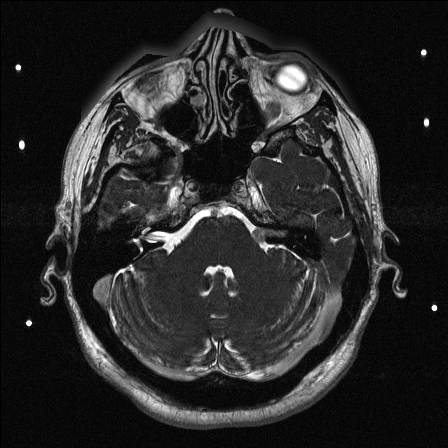
Axial MRI of the head at 1.5 T in a 51-year-old woman, acquired for Gamma Knife radiosurgery planning. The patient's right is on the left of the image.
Heavily T2-weighted 3D CISS, slice 25 of 80 (counted upward, 1.5 mm apart).
Findings:
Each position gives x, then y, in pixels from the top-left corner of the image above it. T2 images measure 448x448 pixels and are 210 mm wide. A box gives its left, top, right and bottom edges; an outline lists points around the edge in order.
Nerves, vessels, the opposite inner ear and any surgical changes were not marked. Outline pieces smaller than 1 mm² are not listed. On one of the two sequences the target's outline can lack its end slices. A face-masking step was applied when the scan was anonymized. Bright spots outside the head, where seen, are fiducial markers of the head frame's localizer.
Left acoustic neuroma (vestibular schwannoma): box (x1=253 y1=228 x2=273 y2=243). On this slice it is 9.3 mm along its longest axis and 7.1 mm across. Compared with the bright fluid it appears gray.
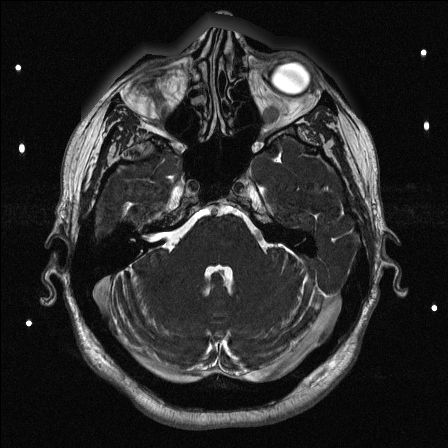
Heavily T2-weighted 3D CISS, one slice higher (26/80).
Tumor: box (x1=255 y1=232 x2=263 y2=242). On this slice it is 4.7 mm along its longest axis and 4.5 mm across.
IMPRESSION:
These levels pass through the upper part of the tumor, which is 9 mm tall in all.